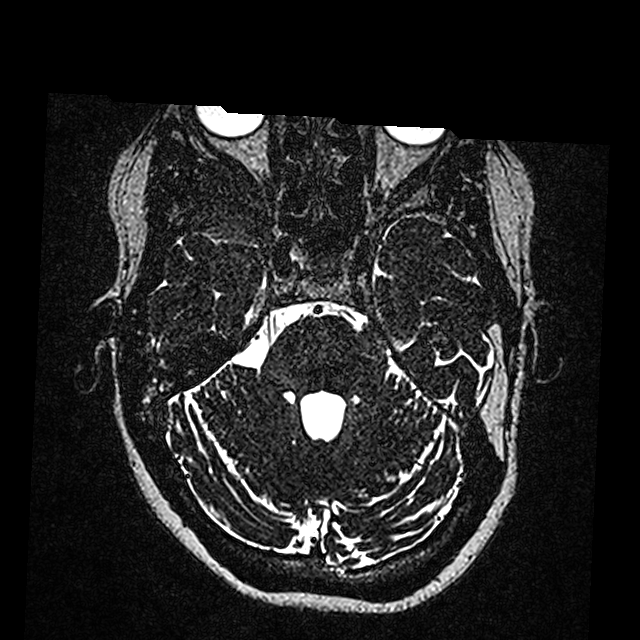
Axial MRI of the internal auditory canals at 1.5 T in a female patient, from routine clinical care. The patient's right is on the left of the image.
Slice 48 of 72, heavily T2-weighted (0.6 mm spacing, numbered from below).
Findings:
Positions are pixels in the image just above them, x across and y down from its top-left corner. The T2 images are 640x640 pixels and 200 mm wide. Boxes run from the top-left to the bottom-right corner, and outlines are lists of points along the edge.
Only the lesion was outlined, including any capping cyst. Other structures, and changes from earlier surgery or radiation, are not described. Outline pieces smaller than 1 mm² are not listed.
There is a left-sided vestibular schwannoma, box left=357, top=326, right=388, bottom=367. It measures 14 x 8.9 mm on this slice (longest diameter and the width at right angles to it). Its signal is lower than that of CSF on this sequence.
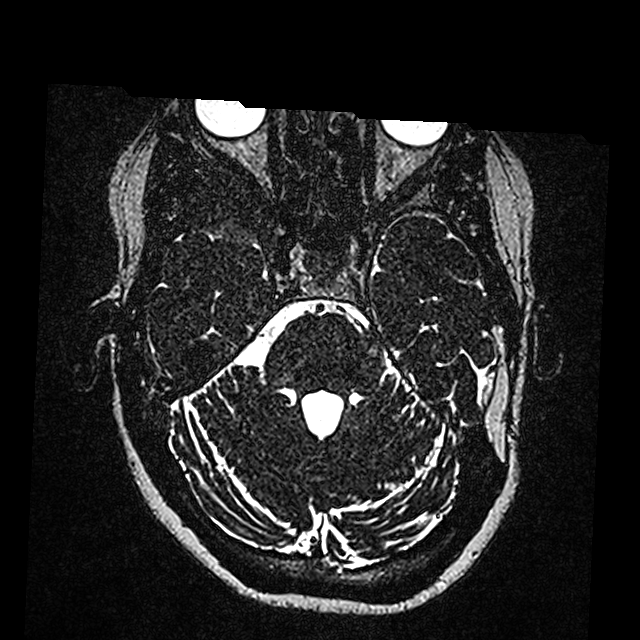
1.2 mm higher: slice 50/72.
Schwannoma, box left=360, top=332, right=378, bottom=357. It measures 8 x 6.2 mm on this slice (longest diameter and the width at right angles to it).
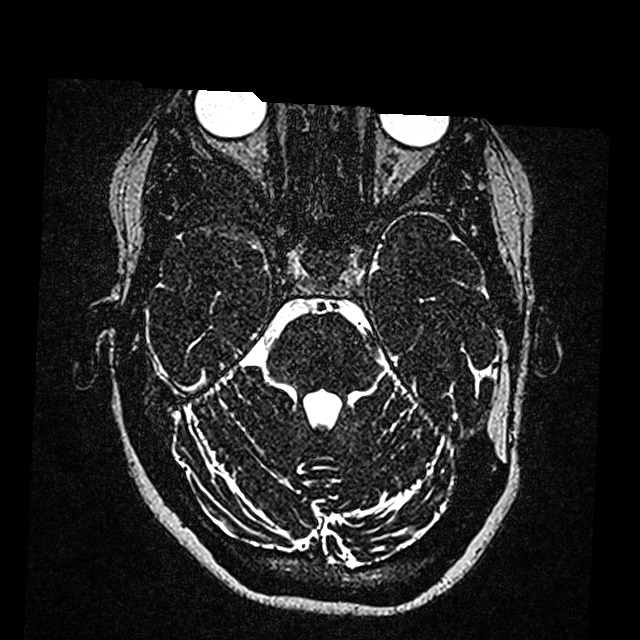
1.2 mm higher: slice 52/72.
Schwannoma, box left=365, top=336, right=378, bottom=352. It measures 5.7 x 4.3 mm on this slice (longest diameter and the width at right angles to it). This slice clips the upper edge of the tumor.
IMPRESSION:
These levels pass through the upper part of the tumor, which is 19 mm tall in all.